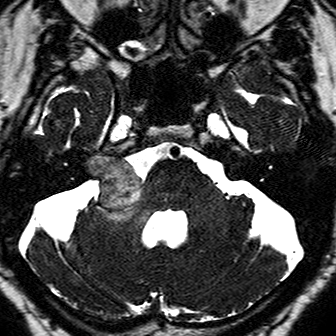
Routine MRI of the internal auditory meatuses and cerebellopontine angles, axial plane, 1.5 T, male patient. The patient's left is on the viewer's right.
T2-weighted 3D DRIVE, slice 26 of 40 (counted upward, 0.7 mm apart).
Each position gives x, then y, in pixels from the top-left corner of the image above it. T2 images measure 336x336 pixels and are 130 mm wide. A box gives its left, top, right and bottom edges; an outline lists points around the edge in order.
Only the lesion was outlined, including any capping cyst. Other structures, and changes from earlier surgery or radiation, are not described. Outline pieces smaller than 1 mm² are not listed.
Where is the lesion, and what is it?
Right acoustic neuroma (vestibular schwannoma): box {"x1": 83, "y1": 156, "x2": 144, "y2": 212}. On this slice it is 27 mm along its longest axis and 21 mm across. Compared with the bright fluid it appears gray.
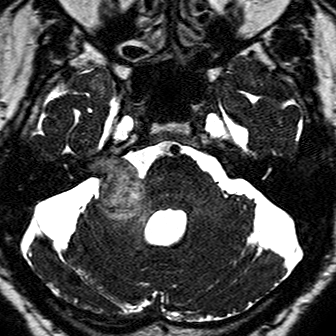
Slice 28 of 40, 1.4 mm higher.
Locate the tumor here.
Schwannoma, box {"x1": 87, "y1": 155, "x2": 147, "y2": 214}. On this slice it is 27 mm along its longest axis and 21 mm across. Its signal is lower than that of CSF on this sequence.
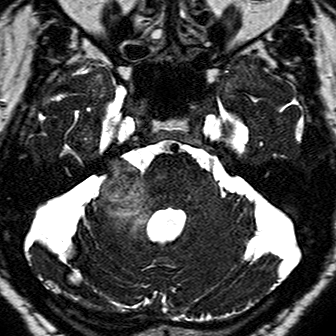
Slice 30 of 40, 1.4 mm higher.
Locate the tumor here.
Schwannoma, box {"x1": 98, "y1": 157, "x2": 148, "y2": 208}. On this slice it is 22 mm along its longest axis and 19 mm across.
These levels pass through the middle part of the tumor, which is 19 mm tall in all.